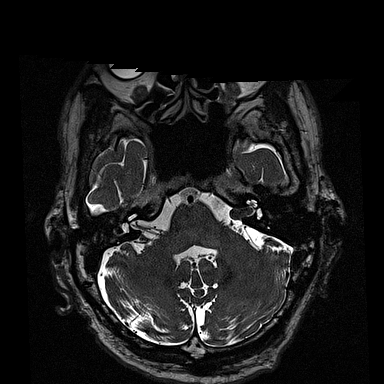
Routine MRI of the internal auditory meatuses and cerebellopontine angles, axial plane, 3 T, male patient. The patient's left is on the viewer's right.
Slice 34 of 72, T2-weighted 3D SPACE (0.5 mm spacing, numbered from below).
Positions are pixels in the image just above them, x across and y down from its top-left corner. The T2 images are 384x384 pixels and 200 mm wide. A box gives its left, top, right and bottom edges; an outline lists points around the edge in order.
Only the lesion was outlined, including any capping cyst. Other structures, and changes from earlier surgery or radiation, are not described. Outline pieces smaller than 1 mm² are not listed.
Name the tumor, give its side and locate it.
There is a left-sided vestibular schwannoma, outline [252, 208], [248, 208], [248, 207], [246, 207], [246, 208], [232, 208], [232, 210], [230, 210], [230, 216], [233, 220], [240, 220], [241, 217], [252, 214]. It measures 12 x 7.2 mm on this slice (longest diameter and the width at right angles to it). Its signal is lower than that of CSF on this sequence.
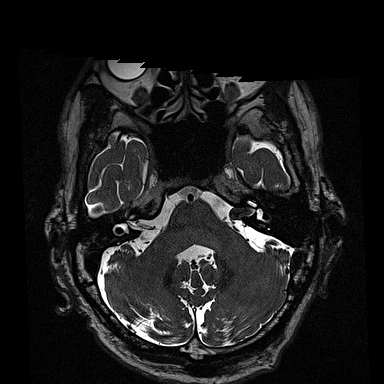
Slice 36 of 72, 1 mm higher.
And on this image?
Schwannoma, outline [229, 215], [230, 215], [230, 218], [233, 220], [240, 220], [243, 217], [248, 216], [251, 211], [248, 208], [237, 208], [237, 209], [232, 208], [229, 212]. It measures 12 x 6.8 mm on this slice (longest diameter and the width at right angles to it).
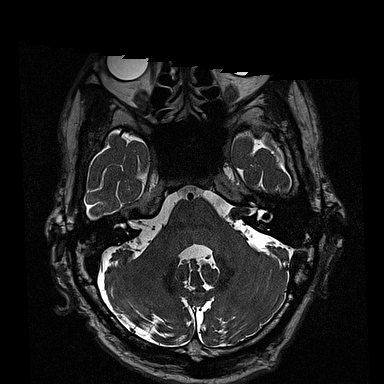
Slice 38 of 72, 1 mm higher.
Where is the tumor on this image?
Schwannoma, outline [229, 218], [232, 222], [237, 222], [241, 217], [250, 214], [251, 210], [248, 208], [232, 208], [229, 213]. It measures 12 x 7.7 mm on this slice (longest diameter and the width at right angles to it).
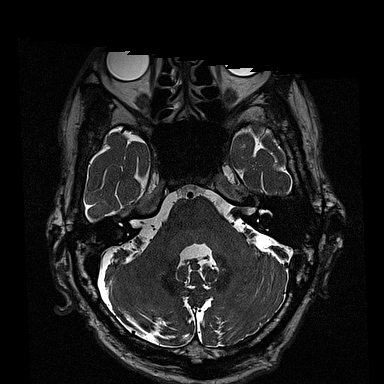
Slice 40 of 72, 1 mm higher.
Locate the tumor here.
Schwannoma, box left=231, top=208, right=245, bottom=218. It measures 7.5 x 5.5 mm on this slice (longest diameter and the width at right angles to it). It is darker than the cerebrospinal fluid.
These levels pass through the upper part of a left vestibular schwannoma that spans 6.5 mm from bottom to top.